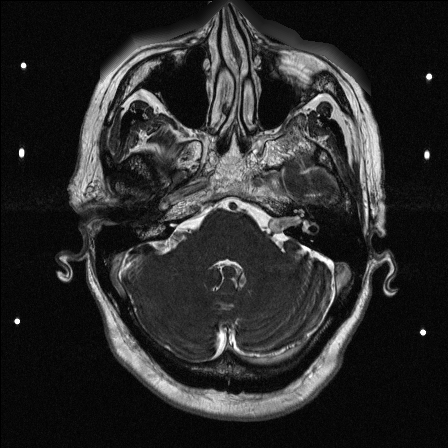
Stereotactic planning MRI (1.5 T), axial, 70-year-old female patient. Standard radiological display.
Slice 36 of 80, thin-slice T2-weighted CISS (1.5 mm spacing, numbered from below).
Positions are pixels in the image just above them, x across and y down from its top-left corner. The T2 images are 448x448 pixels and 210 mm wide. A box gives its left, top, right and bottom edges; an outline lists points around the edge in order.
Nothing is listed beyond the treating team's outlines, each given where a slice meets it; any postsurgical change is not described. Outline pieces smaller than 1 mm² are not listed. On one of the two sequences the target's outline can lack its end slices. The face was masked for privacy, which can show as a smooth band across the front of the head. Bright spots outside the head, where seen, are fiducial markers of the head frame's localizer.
Left vestibular schwannoma: outline (302, 221), (300, 224), (290, 227), (279, 233), (275, 233), (272, 231), (269, 228), (268, 225), (270, 221), (273, 218), (283, 218), (298, 216). Longest in-plane diameter 16 mm, perpendicular width 7.1 mm. It is darker than the cerebrospinal fluid.
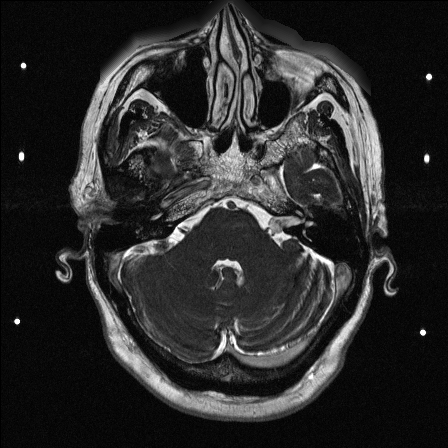
Next slice up, thin-slice T2-weighted CISS (37 of 80).
Schwannoma, outline (301, 221), (300, 223), (297, 225), (285, 228), (280, 233), (274, 232), (269, 227), (270, 221), (275, 217), (294, 216), (299, 218). Longest in-plane diameter 15 mm, perpendicular width 7.9 mm. Its signal is lower than that of CSF on this sequence.
These levels pass through the middle part of the tumor, which is 9 mm tall in all.